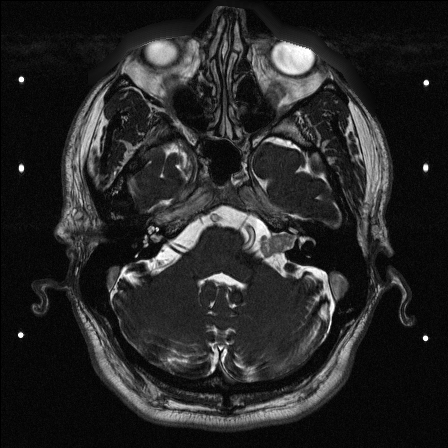
Axial MRI of the head at 1.5 T in a 52-year-old man, acquired for Gamma Knife radiosurgery planning. The patient's right is on the left of the image.
Slice 40 of 80, CISS (1.5 mm spacing, numbered from below).
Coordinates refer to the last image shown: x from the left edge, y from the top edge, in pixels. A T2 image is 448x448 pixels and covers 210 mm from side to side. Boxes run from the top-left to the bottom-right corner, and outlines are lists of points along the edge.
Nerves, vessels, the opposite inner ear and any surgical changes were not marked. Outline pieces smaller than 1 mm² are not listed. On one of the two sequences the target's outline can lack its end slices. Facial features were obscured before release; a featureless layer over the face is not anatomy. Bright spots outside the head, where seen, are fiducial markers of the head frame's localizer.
Vestibular schwannoma (acoustic neuroma) on the left, outline (294, 239), (292, 246), (286, 249), (282, 253), (276, 254), (267, 258), (265, 257), (261, 251), (260, 244), (261, 239), (265, 236), (269, 239), (277, 234), (284, 234), (291, 237). It measures 16 x 10 mm on this slice (longest diameter and the width at right angles to it). Its signal is lower than that of CSF on this sequence.
The left cochlea: box [289, 227, 298, 234].
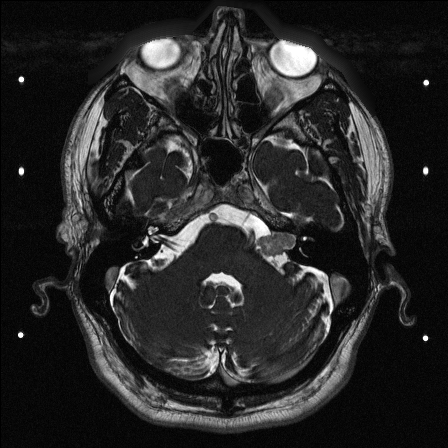
Next slice up, CISS (41 of 80).
Tumor: outline (295, 240), (292, 248), (285, 250), (282, 254), (274, 257), (264, 256), (261, 253), (261, 247), (257, 244), (260, 238), (267, 236), (273, 236), (276, 233), (286, 234). It measures 18 x 11 mm on this slice (longest diameter and the width at right angles to it). It is darker than the cerebrospinal fluid.
These levels pass through the middle part of the tumor, which is 14 mm tall in all.
The shortest distance from the tumor to the cochlea, over all slices, is 1.5 mm.